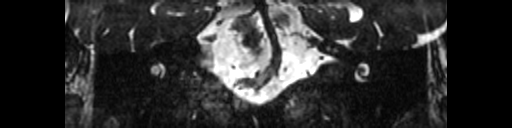
Routine clinical MRI of the inner ear region (coronal, 1.5 T), male patient; right side of the patient on the left. These are multiplanar reformats.
High-resolution T2-weighted (CISS), slice 15 of 75 (counted from the front, 0.4 mm apart).
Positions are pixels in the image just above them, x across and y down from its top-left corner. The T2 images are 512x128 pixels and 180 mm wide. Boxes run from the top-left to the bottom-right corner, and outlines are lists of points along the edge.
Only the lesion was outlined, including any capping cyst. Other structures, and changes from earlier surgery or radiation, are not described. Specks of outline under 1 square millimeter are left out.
Right vestibular schwannoma (acoustic neuroma): box left=198, top=51, right=211, bottom=63. Longest in-plane diameter 5.2 mm, perpendicular width 5.1 mm.
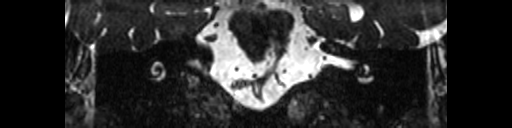
Slice 18 of 75.
Tumor: outline [199, 43], [197, 51], [192, 51], [188, 57], [184, 57], [183, 67], [185, 70], [199, 71], [202, 75], [207, 75], [210, 72], [210, 66], [215, 63], [215, 48], [210, 47], [206, 43]. Longest in-plane diameter 13 mm, perpendicular width 11 mm. Its signal is lower than that of CSF on this sequence.
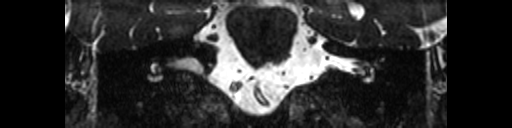
Slice 21 of 75.
Tumor: outline [220, 48], [215, 43], [195, 39], [196, 43], [192, 51], [179, 53], [177, 57], [164, 59], [168, 66], [157, 68], [157, 71], [164, 74], [166, 71], [184, 70], [202, 77], [213, 73], [219, 63], [218, 51]. Longest in-plane diameter 24 mm, perpendicular width 14 mm. Its signal is lower than that of CSF on this sequence.
These levels pass through the front part of a right vestibular schwannoma (acoustic neuroma) that spans 24 mm from front to back.